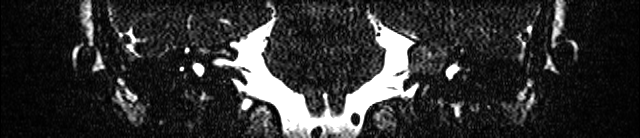
Routine MRI of the internal auditory meatuses and cerebellopontine angles, coronal plane, 1.5 T, female patient. The patient's left is on the viewer's right. These are multiplanar reformats.
Thin-slice T2-weighted, slice 38 of 68 (counted from the front, 0.4 mm apart).
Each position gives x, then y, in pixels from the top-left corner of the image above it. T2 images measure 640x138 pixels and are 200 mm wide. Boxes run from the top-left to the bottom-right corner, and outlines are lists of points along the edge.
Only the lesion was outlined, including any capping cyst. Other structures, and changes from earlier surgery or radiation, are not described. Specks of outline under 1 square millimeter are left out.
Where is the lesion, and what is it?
On the patient's left side there is a vestibular schwannoma (acoustic neuroma): outline (411 50), (409 67), (411 74), (441 75), (445 67), (452 65), (452 62), (449 60), (450 52), (445 47), (418 45), (415 47), (415 49). It measures 14 x 12 mm on this slice (longest diameter and the width at right angles to it). It is darker than the cerebrospinal fluid.
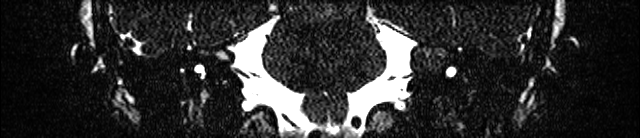
1.2 mm further back: slice 41/68.
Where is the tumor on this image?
The tumor on this image: outline (411 56), (411 68), (413 70), (412 74), (433 75), (435 73), (438 73), (438 71), (443 67), (450 65), (450 62), (448 60), (450 51), (443 47), (418 46), (413 51). It measures 14 x 10 mm on this slice (longest diameter and the width at right angles to it).
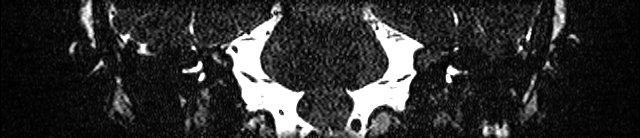
1.2 mm further back: slice 44/68.
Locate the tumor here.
The tumor on this image: outline (451 52), (449 50), (444 50), (440 47), (421 48), (421 50), (417 51), (415 53), (414 65), (417 68), (443 66), (445 57), (448 56). It measures 12 x 7.5 mm on this slice (longest diameter and the width at right angles to it). Its signal is lower than that of CSF on this sequence.
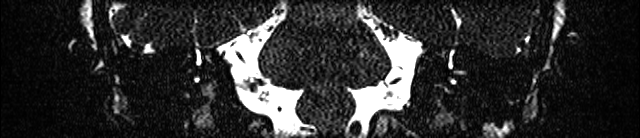
1.2 mm further back: slice 47/68.
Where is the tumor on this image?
The tumor on this image: outline (450 51), (449 50), (435 50), (435 51), (429 51), (426 53), (422 53), (422 55), (420 56), (417 63), (436 63), (437 60), (439 60), (441 57), (449 54). It measures 11 x 4.4 mm on this slice (longest diameter and the width at right angles to it).
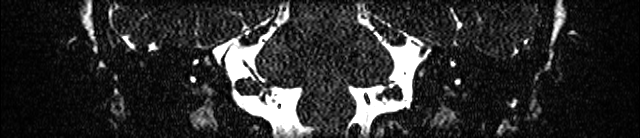
1.2 mm further back: slice 50/68.
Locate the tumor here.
The tumor on this image: box {"x1": 425, "y1": 51, "x2": 449, "y2": 62}. It measures 8.2 x 2.5 mm on this slice (longest diameter and the width at right angles to it).
These levels pass through the back part of a left vestibular schwannoma (acoustic neuroma) that spans 13 mm from front to back.